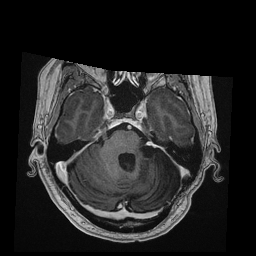
Routine MRI of the internal auditory meatuses and cerebellopontine angles, axial plane, 1.5 T, woman. The patient's left is on the viewer's right.
Slice 35 of 108, post-gadolinium T1-weighted (1.5 mm spacing, numbered from below).
Findings:
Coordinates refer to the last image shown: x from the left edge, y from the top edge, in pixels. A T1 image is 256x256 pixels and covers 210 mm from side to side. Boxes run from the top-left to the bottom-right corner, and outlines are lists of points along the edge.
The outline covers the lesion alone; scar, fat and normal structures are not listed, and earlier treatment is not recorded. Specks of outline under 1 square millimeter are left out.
On the patient's left side there is a vestibular schwannoma: outline [146,143], [147,146], [152,146], [154,148], [157,148], [157,145], [153,144], [152,141], [148,141]. It measures 9.8 x 5.3 mm on this slice (longest diameter and the width at right angles to it). The lesion enhances fairly homogeneously.
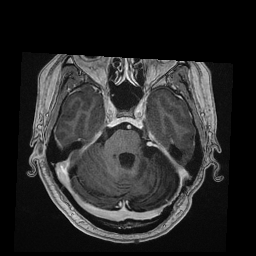
1.5 mm higher: slice 36/108.
The tumor on this image: box {"left": 146, "top": 142, "right": 153, "bottom": 147}. It measures 6.1 x 4.3 mm on this slice (longest diameter and the width at right angles to it). The lesion enhances.
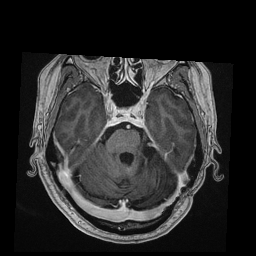
1.5 mm higher: slice 37/108.
The tumor on this image: box {"left": 148, "top": 143, "right": 151, "bottom": 146}. It measures 3.3 x 3.3 mm on this slice (longest diameter and the width at right angles to it). It is bright after contrast. The tumor's outline ends on this slice.
IMPRESSION:
These levels pass through the upper part of the tumor, which is 14 mm tall in all.